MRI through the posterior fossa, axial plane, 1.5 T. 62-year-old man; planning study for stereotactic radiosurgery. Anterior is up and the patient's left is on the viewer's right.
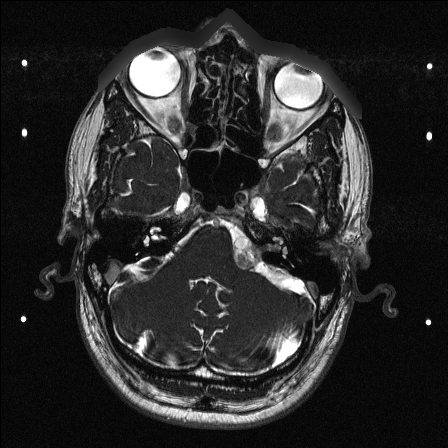
Slice 37 of 80, heavily T2-weighted 3D CISS (1.5 mm spacing, numbered from below).
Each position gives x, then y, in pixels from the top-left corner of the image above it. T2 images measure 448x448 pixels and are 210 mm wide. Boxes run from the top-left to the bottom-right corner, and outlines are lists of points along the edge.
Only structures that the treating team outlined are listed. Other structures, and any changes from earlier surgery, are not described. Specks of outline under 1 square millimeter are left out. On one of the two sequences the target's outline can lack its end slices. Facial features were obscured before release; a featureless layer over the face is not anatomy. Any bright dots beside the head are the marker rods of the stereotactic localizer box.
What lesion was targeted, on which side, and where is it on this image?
There is a left-sided vestibular schwannoma, outline (269 252), (267 254), (262 254), (261 262), (249 269), (245 269), (239 268), (236 264), (232 251), (233 246), (237 238), (242 237), (247 237), (258 244), (260 244). It measures 17 x 15 mm on this slice (longest diameter and the width at right angles to it).
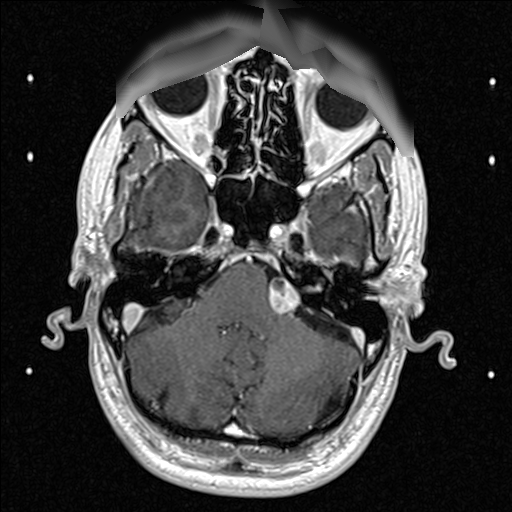
The matching contrast-enhanced T1-weighted 3D gradient-echo slice (40 of 120).
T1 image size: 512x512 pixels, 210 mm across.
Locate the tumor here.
The tumor on this image: 2 parts, outline (272 279), (275 277), (282 277), (290 282), (298 292), (300 298), (299 306), (284 314), (279 314), (275 311), (269 303), (268 294), (269 287); box {"x1": 301, "y1": 286, "x2": 317, "y2": 293}. Enhancement is heterogeneous, with some poorly enhancing parts.
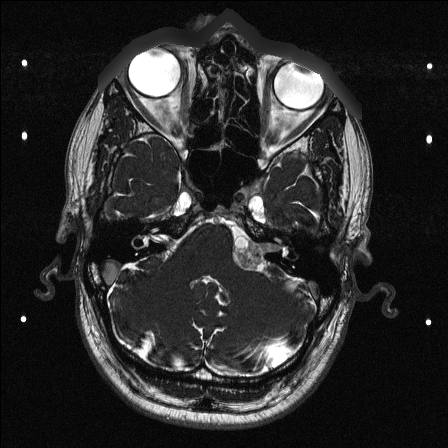
Heavily T2-weighted 3D CISS, one slice higher (38/80).
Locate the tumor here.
The tumor on this image: outline (281 248), (276 252), (265 254), (262 261), (257 266), (248 270), (239 268), (234 262), (233 257), (233 244), (239 236), (247 237), (257 242), (275 244). It measures 23 x 16 mm on this slice (longest diameter and the width at right angles to it).
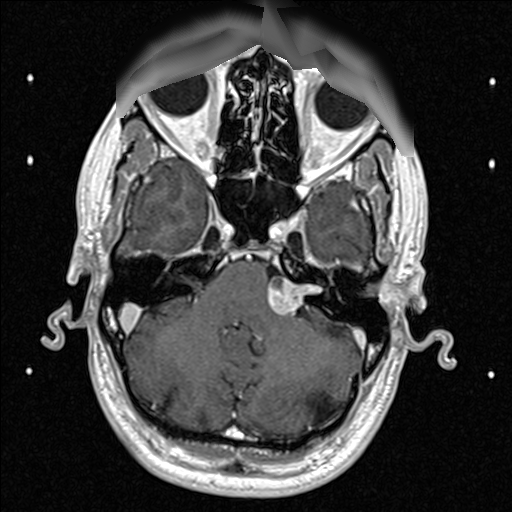
The matching contrast-enhanced T1-weighted 3D gradient-echo slice (41 of 120).
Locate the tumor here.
The tumor on this image: outline (268 301), (267 292), (270 283), (273 278), (280 275), (295 284), (315 285), (323 289), (318 294), (304 296), (301 305), (296 311), (286 315), (275 313). It measures 23 x 16 mm on this slice (longest diameter and the width at right angles to it). It enhances and is brighter than brain.
These levels pass through the lower part of the tumor, which is 20 mm tall in all.